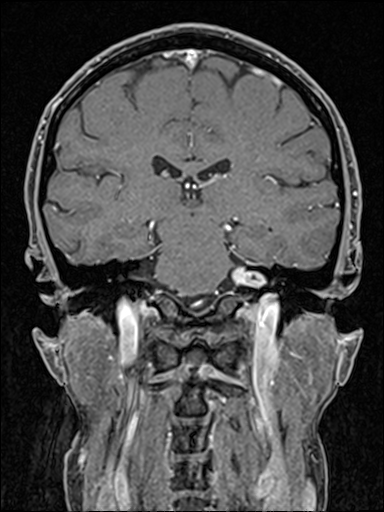
Routine clinical MRI of the inner ear region (coronal, 1.5 T), female patient; right side of the patient on the left.
Slice 19 of 36, post-gadolinium T1-weighted (0.9 mm spacing, numbered from anterior to posterior).
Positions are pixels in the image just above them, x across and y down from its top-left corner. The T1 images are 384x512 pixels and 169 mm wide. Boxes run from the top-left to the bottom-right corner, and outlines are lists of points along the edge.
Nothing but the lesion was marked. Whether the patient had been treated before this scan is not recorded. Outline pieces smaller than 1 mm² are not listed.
Left vestibular schwannoma (acoustic neuroma): box x1=230, y1=266, x2=268, y2=288. Longest in-plane diameter 17 mm, perpendicular width 9.4 mm. It enhances and is brighter than brain.
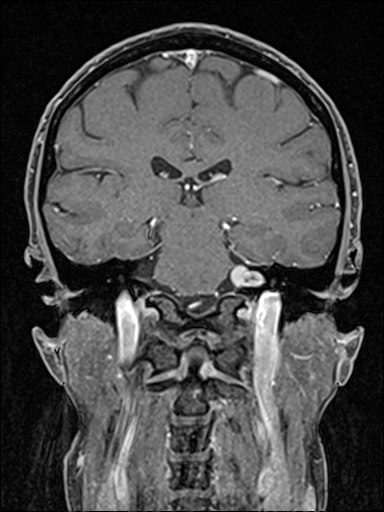
Slice 20 of 36.
The tumor on this image: box x1=229, y1=265, x2=267, y2=288. Longest in-plane diameter 17 mm, perpendicular width 10 mm.
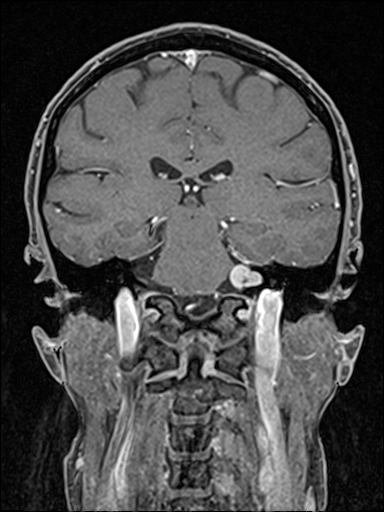
Slice 21 of 36.
The tumor on this image: box x1=228, y1=264, x2=264, y2=291. Longest in-plane diameter 16 mm, perpendicular width 12 mm. The lesion enhances.
Largest coronal size 17 x 9.4 mm, anteroposterior extent 16 mm, volume 1.4 cm³ (from the outlines on all slices).